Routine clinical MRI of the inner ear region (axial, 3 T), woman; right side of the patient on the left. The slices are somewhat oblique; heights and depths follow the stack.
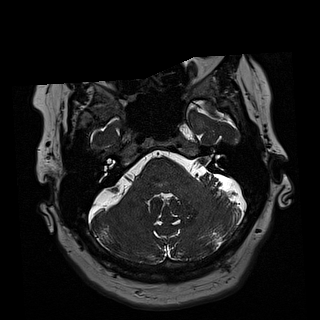
High-resolution T2-weighted (SPACE), slice 49 of 60 (counted upward, 0.5 mm apart).
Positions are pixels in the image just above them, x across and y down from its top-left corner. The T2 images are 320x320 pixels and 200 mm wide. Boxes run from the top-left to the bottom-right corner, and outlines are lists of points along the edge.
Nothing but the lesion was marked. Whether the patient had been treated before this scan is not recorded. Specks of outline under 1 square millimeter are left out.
On the patient's left side there is a vestibular schwannoma (acoustic neuroma): box x1=198, y1=158, x2=208, y2=166. On this slice it is 6.4 mm along its longest axis and 5.2 mm across.
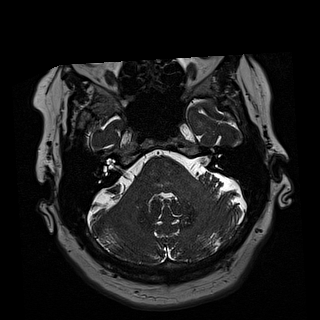
Slice 51 of 60, 1 mm higher.
Schwannoma, box x1=201, y1=159, x2=206, y2=165. On this slice it is 4.1 mm along its longest axis and 3 mm across. The tumor's outline ends on this slice.
These levels pass through the upper part of a left vestibular schwannoma (acoustic neuroma) that spans 5 mm from bottom to top.